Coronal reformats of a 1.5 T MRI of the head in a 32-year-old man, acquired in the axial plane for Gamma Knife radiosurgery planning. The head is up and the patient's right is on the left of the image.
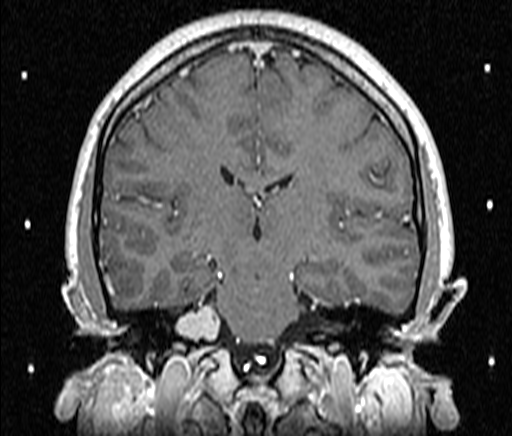
Coronal view, T1-weighted with contrast.
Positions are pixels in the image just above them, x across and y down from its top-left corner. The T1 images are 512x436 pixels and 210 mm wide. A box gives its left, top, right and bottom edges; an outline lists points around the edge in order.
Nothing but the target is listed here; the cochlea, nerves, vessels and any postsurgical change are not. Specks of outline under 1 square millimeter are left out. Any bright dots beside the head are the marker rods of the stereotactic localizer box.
There is a right-sided vestibular schwannoma, box left=176, top=306, right=220, bottom=342. It measures 18 mm from side to side and 15 mm from top to bottom in this plane. It enhances strongly and fairly evenly.
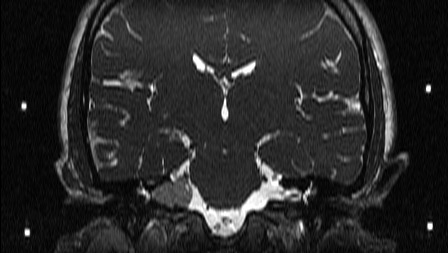
CISS, same coronal plane.
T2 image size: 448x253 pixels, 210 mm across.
Tumor: box left=154, top=177, right=192, bottom=208. It measures 18 mm from side to side and 15 mm from top to bottom in this plane. Compared with the bright fluid it appears gray.
Overall extent on T1: 19 mm transverse, 13 mm anteroposterior, 16 mm craniocaudal. Volume 1.5 cm³.